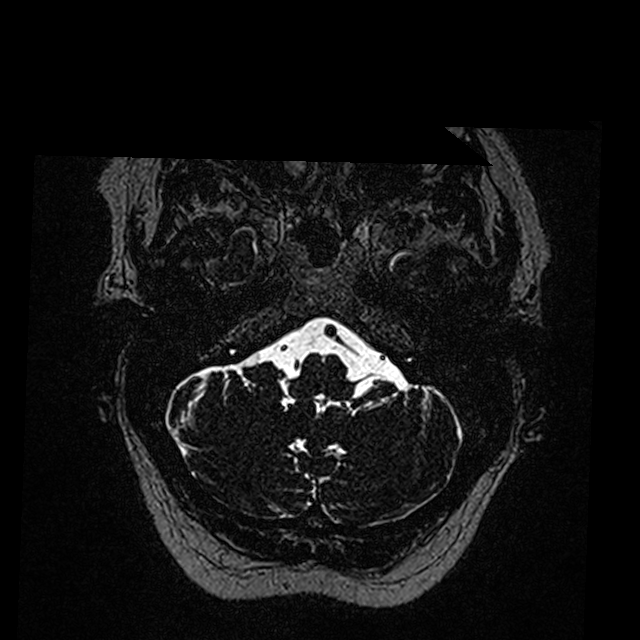
Routine MRI of the internal auditory meatuses and cerebellopontine angles, axial plane, 1.5 T, female patient. The patient's left is on the viewer's right. The plane is angled, so extents across slices are measured along the stack.
Slice 21 of 72, heavily T2-weighted (0.6 mm spacing, numbered from below).
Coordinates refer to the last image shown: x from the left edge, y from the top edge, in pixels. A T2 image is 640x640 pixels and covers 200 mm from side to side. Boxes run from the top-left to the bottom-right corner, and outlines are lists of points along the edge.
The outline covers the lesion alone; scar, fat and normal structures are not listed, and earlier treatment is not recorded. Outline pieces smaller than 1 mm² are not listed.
Vestibular schwannoma on the right, box {"left": 245, "top": 356, "right": 258, "bottom": 367}. It measures 5.3 x 2.8 mm on this slice (longest diameter and the width at right angles to it). This is the lowest slice with a tumor outline.
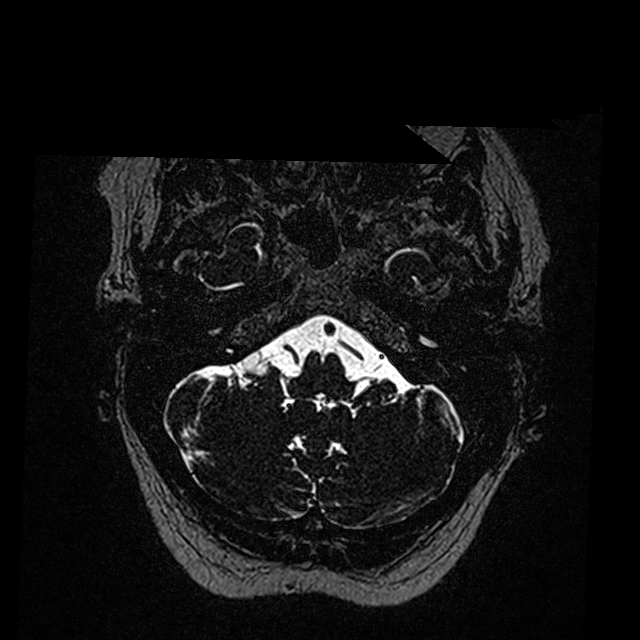
1.2 mm higher: slice 23/72.
Schwannoma, box {"left": 242, "top": 351, "right": 270, "bottom": 377}. It measures 8.8 x 8.4 mm on this slice (longest diameter and the width at right angles to it).
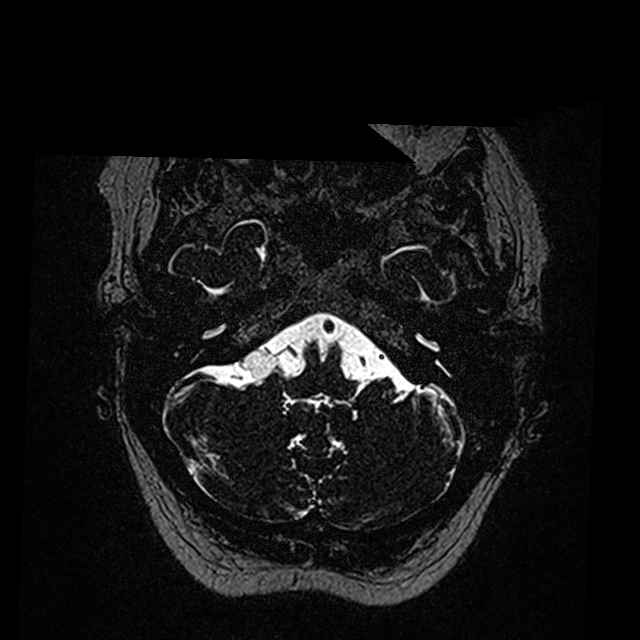
1.2 mm higher: slice 25/72.
Schwannoma, box {"left": 240, "top": 344, "right": 277, "bottom": 383}. It measures 12 x 12 mm on this slice (longest diameter and the width at right angles to it).
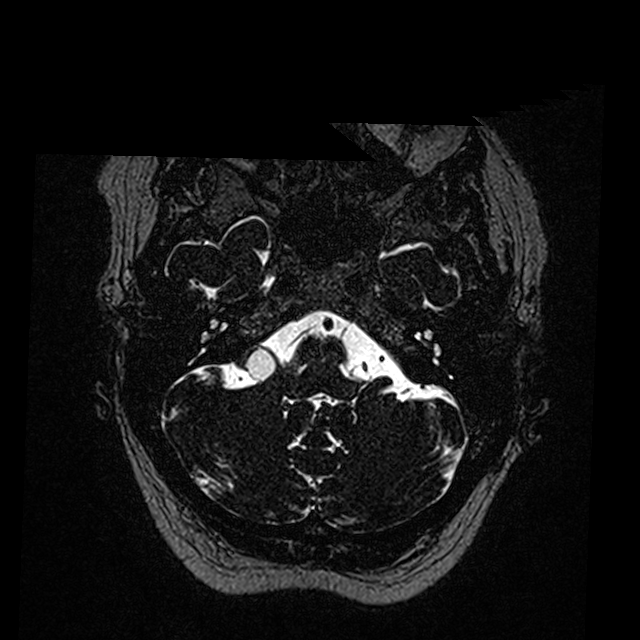
1.2 mm higher: slice 27/72.
Schwannoma, box {"left": 237, "top": 343, "right": 281, "bottom": 382}. It measures 14 x 12 mm on this slice (longest diameter and the width at right angles to it).
These levels pass through the lower part of a right vestibular schwannoma that spans 17 mm from bottom to top.